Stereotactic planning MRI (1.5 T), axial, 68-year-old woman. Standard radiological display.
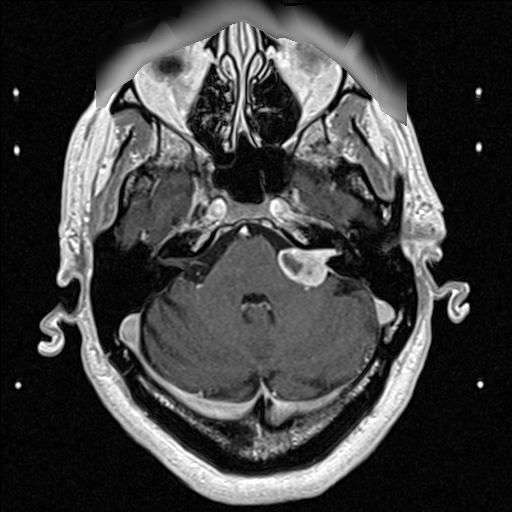
Slice 40 of 120, T1-weighted with contrast (1.5 mm spacing, numbered from below).
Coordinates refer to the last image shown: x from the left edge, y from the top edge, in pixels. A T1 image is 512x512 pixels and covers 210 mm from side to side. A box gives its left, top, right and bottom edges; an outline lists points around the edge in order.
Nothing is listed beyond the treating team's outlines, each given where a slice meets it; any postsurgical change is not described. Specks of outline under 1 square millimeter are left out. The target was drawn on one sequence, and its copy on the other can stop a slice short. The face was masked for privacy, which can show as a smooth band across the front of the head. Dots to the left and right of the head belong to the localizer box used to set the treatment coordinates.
Vestibular schwannoma (acoustic neuroma) on the left, box {"left": 277, "top": 248, "right": 337, "bottom": 287}. It measures 25 x 17 mm on this slice (longest diameter and the width at right angles to it). It enhances unevenly, with darker areas inside.
Left cochlea: box {"left": 332, "top": 239, "right": 345, "bottom": 248}.
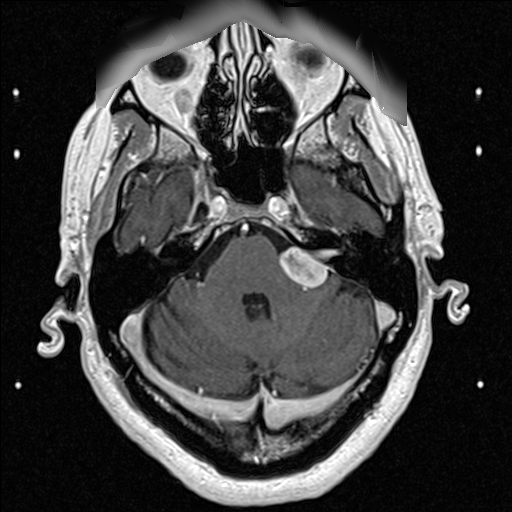
T1-weighted with contrast, one slice higher (41/120).
The tumor on this image: box {"left": 279, "top": 247, "right": 338, "bottom": 289}. It measures 24 x 18 mm on this slice (longest diameter and the width at right angles to it). It is bright after contrast.
The tumor is at its widest on T1 slice 40: 25 x 17 mm. Over all slices it is 18 mm tall, with a volume of 2.6 cm³.
At their closest over all slices, the outlines of the tumor and the cochlea are 1.6 mm apart.